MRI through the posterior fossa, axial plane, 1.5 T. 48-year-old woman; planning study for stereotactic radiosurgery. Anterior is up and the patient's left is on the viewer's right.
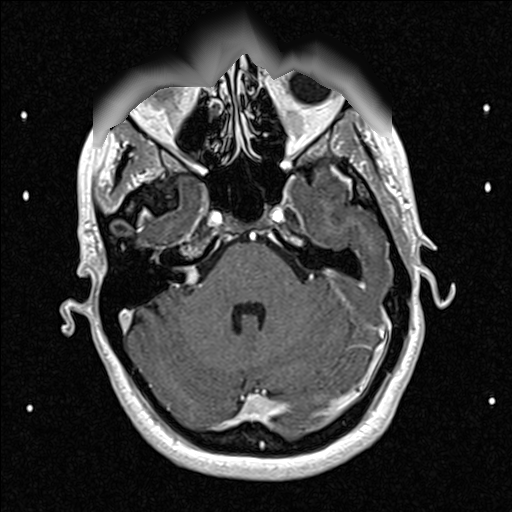
Post-gadolinium T1-weighted image, slice 42/160 from the bottom; slice spacing 1 mm.
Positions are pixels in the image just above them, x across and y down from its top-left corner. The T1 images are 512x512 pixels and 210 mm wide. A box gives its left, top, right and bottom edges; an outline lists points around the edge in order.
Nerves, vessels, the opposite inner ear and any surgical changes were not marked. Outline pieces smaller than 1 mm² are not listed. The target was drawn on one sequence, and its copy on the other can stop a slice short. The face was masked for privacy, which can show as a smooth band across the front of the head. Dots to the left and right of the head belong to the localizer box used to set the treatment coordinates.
Acoustic neuroma (vestibular schwannoma) on the right, box {"x1": 183, "y1": 266, "x2": 199, "y2": 284}. On this slice it is 8 mm along its longest axis and 6.1 mm across. Enhancement is strong and mostly uniform.
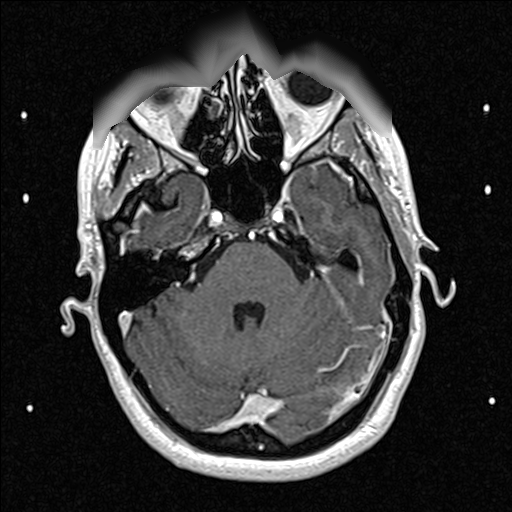
Post-gadolinium T1-weighted, one slice higher (43/160).
Tumor: box {"x1": 189, "y1": 272, "x2": 195, "y2": 281}. On this slice it is 3.9 mm along its longest axis and 2.2 mm across. It is bright after contrast. This is the highest slice with a tumor outline.
These levels pass through the upper part of a right acoustic neuroma (vestibular schwannoma) that spans 9 mm from bottom to top.